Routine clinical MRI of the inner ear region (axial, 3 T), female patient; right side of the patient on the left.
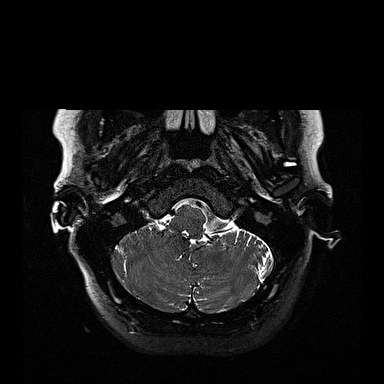
Slice 10 of 80, high-resolution T2-weighted (SPACE) (0.5 mm spacing, numbered from below).
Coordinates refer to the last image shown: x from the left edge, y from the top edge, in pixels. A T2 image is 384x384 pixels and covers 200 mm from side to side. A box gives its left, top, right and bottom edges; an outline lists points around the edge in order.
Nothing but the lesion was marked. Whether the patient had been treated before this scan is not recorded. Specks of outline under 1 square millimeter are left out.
On the patient's left side there is a vestibular schwannoma: box left=219, top=224, right=226, bottom=229. On this slice it is 4.1 mm along its longest axis and 3 mm across. The tumor's outline begins on this slice and continues upward.
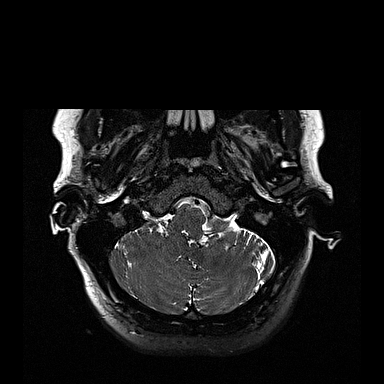
1 mm higher: slice 12/80.
Schwannoma, outline [215, 220], [213, 226], [215, 232], [224, 232], [223, 237], [230, 240], [236, 240], [237, 237], [236, 232], [234, 231], [226, 232], [226, 229], [229, 226], [229, 222], [225, 222], [220, 219]. On this slice it is 15 mm along its longest axis and 8.7 mm across. Compared with the bright fluid it appears gray.
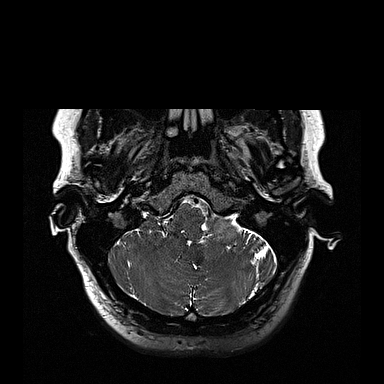
1 mm higher: slice 14/80.
Schwannoma, outline [207, 219], [206, 226], [207, 226], [207, 230], [211, 233], [212, 240], [217, 241], [224, 245], [230, 245], [239, 238], [237, 229], [235, 229], [232, 226], [232, 221], [230, 219], [222, 219], [215, 216], [211, 216]. On this slice it is 19 mm along its longest axis and 14 mm across. Its signal is lower than that of CSF on this sequence.
These levels pass through the lower part of a left vestibular schwannoma that spans 35 mm from bottom to top.